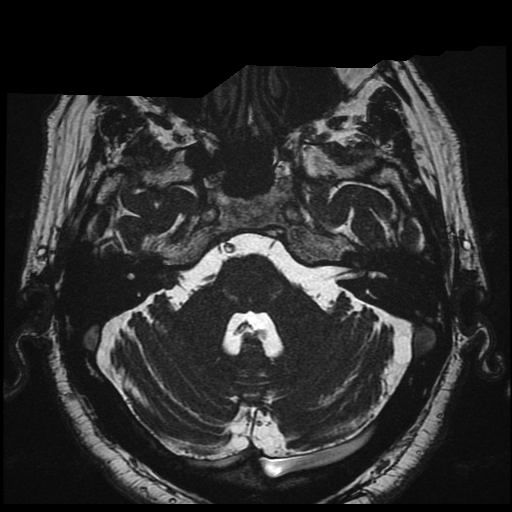
Axial MRI of the internal auditory canals at 1.5 T in a man, from routine clinical care. The patient's right is on the left of the image.
Slice 32 of 64, FIESTA (0.5 mm spacing, numbered from below).
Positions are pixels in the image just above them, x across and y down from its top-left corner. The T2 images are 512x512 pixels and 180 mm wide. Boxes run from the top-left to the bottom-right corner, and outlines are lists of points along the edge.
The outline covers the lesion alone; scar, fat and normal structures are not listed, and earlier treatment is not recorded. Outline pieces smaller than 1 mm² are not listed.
Vestibular schwannoma on the right, box {"left": 156, "top": 271, "right": 180, "bottom": 290}. It measures 8.8 x 7.4 mm on this slice (longest diameter and the width at right angles to it). Compared with the bright fluid it appears gray.
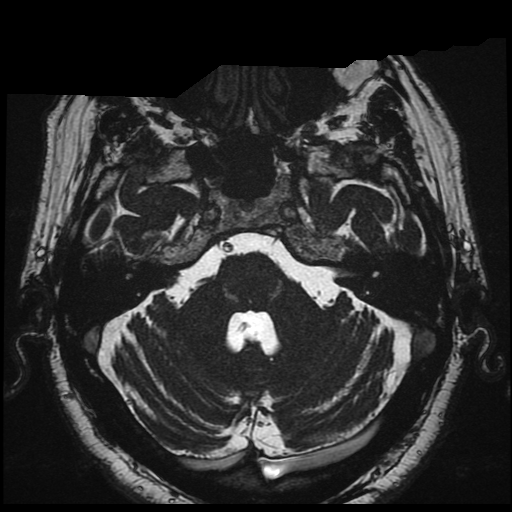
Slice 34 of 64, 1 mm higher.
Schwannoma, box {"left": 166, "top": 273, "right": 179, "bottom": 288}. It measures 6.7 x 3.9 mm on this slice (longest diameter and the width at right angles to it).
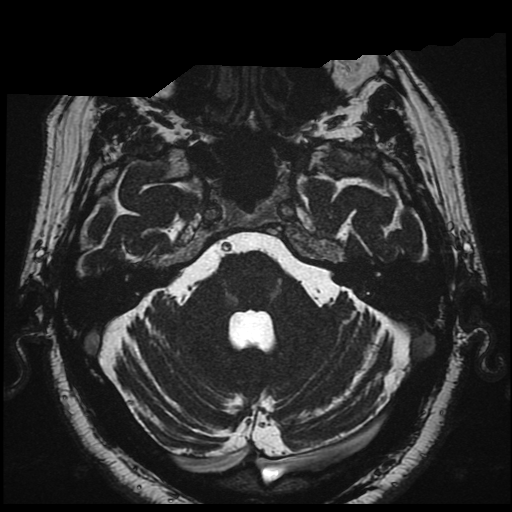
Slice 36 of 64, 1 mm higher.
Schwannoma, box {"left": 169, "top": 272, "right": 182, "bottom": 282}. It measures 5.5 x 1.9 mm on this slice (longest diameter and the width at right angles to it).
These levels pass through the upper part of the tumor, which is 9 mm tall in all.